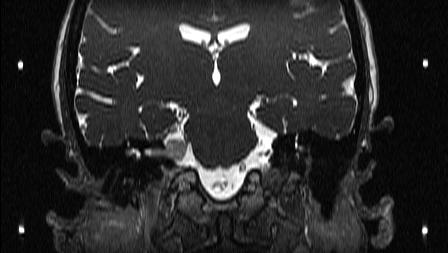
48-year-old female patient. Coronal views rebuilt from the axial 3D planning MRI (1.5 T), patient's right on the left.
Coronal view 1/3 (anterior first), high-resolution T2-weighted (CISS).
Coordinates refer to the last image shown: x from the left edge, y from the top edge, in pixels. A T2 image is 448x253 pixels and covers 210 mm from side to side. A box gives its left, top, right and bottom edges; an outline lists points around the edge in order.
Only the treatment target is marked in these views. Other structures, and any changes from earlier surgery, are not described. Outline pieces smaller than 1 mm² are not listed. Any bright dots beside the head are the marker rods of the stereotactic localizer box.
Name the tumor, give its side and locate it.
On the patient's right side there is a vestibular schwannoma: box x1=150, y1=140, x2=188, y2=161. It measures 18 mm from side to side and 9.8 mm from top to bottom in this plane. It is darker than the cerebrospinal fluid.
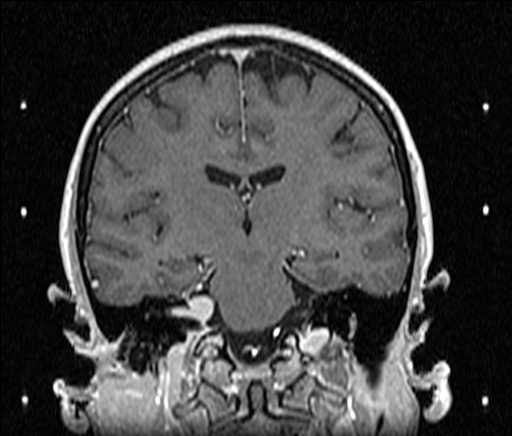
The same plane, T1-weighted with contrast.
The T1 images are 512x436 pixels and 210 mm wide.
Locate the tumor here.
The tumor on this image: box x1=172, y1=298, x2=214, y2=322. It measures 17 mm from side to side and 9.8 mm from top to bottom in this plane. The lesion enhances.
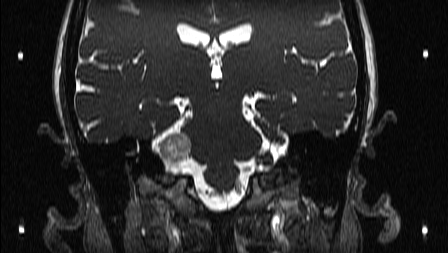
Coronal view 2/3 (anterior first), high-resolution T2-weighted (CISS).
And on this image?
The tumor on this image: box x1=158, y1=134, x2=192, y2=163. It measures 16 mm from side to side and 14 mm from top to bottom in this plane.
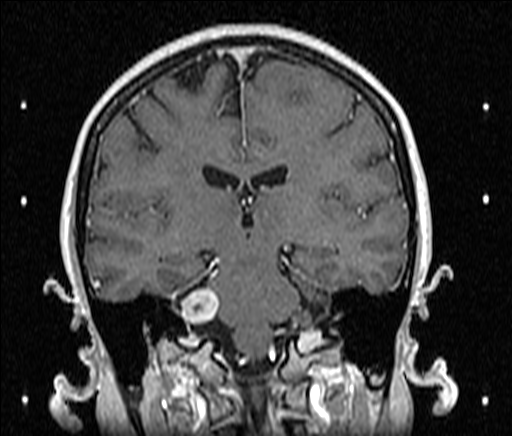
The same plane, T1-weighted with contrast.
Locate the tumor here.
The tumor on this image: box x1=181, y1=291, x2=220, y2=324. It measures 16 mm from side to side and 14 mm from top to bottom in this plane. It is bright after contrast.
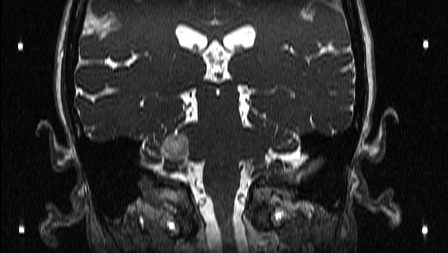
Coronal view 3/3 (anterior first), high-resolution T2-weighted (CISS).
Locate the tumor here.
The tumor on this image: box x1=159, y1=134, x2=190, y2=160. It measures 15 mm from side to side and 12 mm from top to bottom in this plane. Its signal is lower than that of CSF on this sequence.
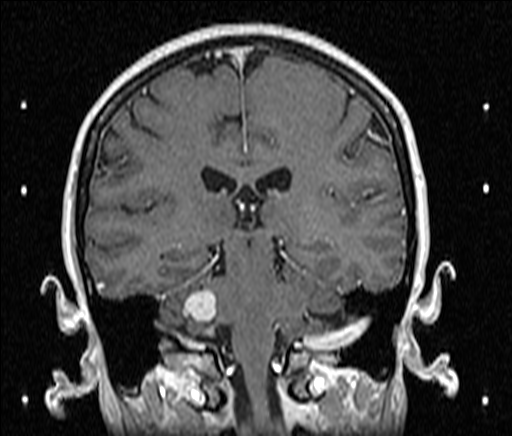
The same plane, T1-weighted with contrast.
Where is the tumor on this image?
The tumor on this image: box x1=182, y1=291, x2=217, y2=321. It measures 14 mm from side to side and 12 mm from top to bottom in this plane. The lesion enhances fairly homogeneously.
From the outlines on all axial T1 slices, the tumor spans 21 mm from side to side, 18 mm from front to back and 14 mm from bottom to top; its volume is 2.0 cm³.